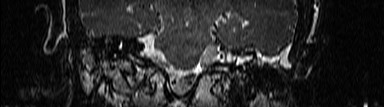
40-year-old woman. Coronal views rebuilt from the axial 3D planning MRI (1.5 T), patient's right on the left.
High-resolution T2-weighted, coronal plane 1 of 3, front to back.
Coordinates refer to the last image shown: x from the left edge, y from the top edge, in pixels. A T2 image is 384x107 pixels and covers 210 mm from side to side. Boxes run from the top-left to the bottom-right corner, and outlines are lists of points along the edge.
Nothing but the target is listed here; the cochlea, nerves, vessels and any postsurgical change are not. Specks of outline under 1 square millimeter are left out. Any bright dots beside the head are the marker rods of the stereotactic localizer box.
Acoustic neuroma (vestibular schwannoma) on the left, box {"x1": 200, "y1": 45, "x2": 218, "y2": 72}. It measures 9.8 mm from side to side and 15 mm from top to bottom in this plane. It is darker than the cerebrospinal fluid.
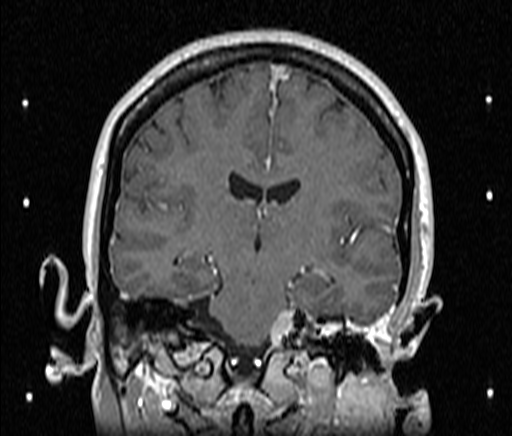
Contrast-enhanced T1-weighted 3D gradient-echo, same coronal plane.
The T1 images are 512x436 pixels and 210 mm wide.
Tumor: box {"x1": 271, "y1": 310, "x2": 295, "y2": 346}. It measures 9.8 mm from side to side and 15 mm from top to bottom in this plane. The lesion enhances fairly homogeneously.
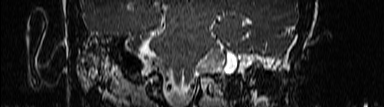
High-resolution T2-weighted, coronal plane 2 of 3, front to back.
Tumor: box {"x1": 196, "y1": 48, "x2": 226, "y2": 76}. It measures 16 mm from side to side and 15 mm from top to bottom in this plane. It is darker than the cerebrospinal fluid.
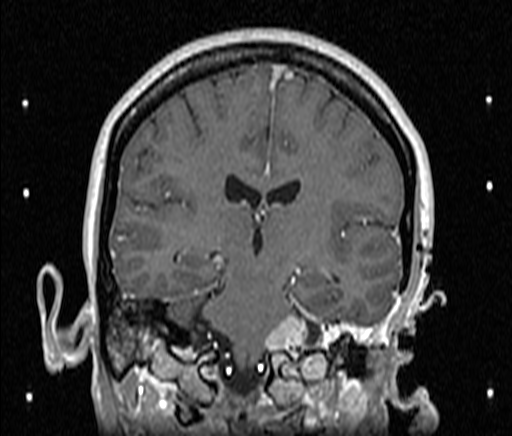
Contrast-enhanced T1-weighted 3D gradient-echo, same coronal plane.
Tumor: box {"x1": 265, "y1": 313, "x2": 305, "y2": 350}. It measures 16 mm from side to side and 15 mm from top to bottom in this plane. Enhancement is strong and mostly uniform.
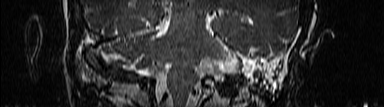
High-resolution T2-weighted, coronal plane 3 of 3, front to back.
Tumor: box {"x1": 197, "y1": 59, "x2": 221, "y2": 78}. It measures 13 mm from side to side and 10 mm from top to bottom in this plane. Compared with the bright fluid it appears gray.
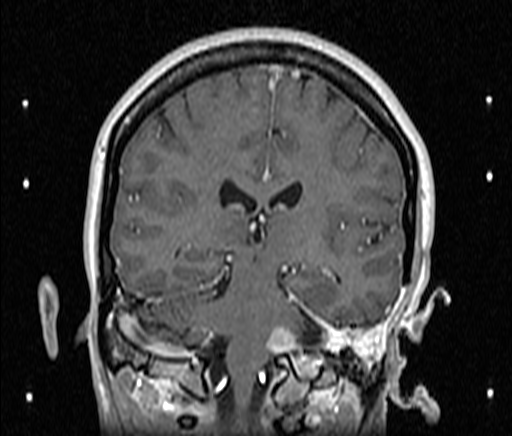
Contrast-enhanced T1-weighted 3D gradient-echo, same coronal plane.
Tumor: box {"x1": 267, "y1": 329, "x2": 299, "y2": 353}. It measures 13 mm from side to side and 9.8 mm from top to bottom in this plane. It enhances strongly and fairly evenly.
From the outlines on all axial T1 slices, the tumor spans 17 mm from side to side, 16 mm from front to back and 18 mm from bottom to top; its volume is 1.4 cm³.